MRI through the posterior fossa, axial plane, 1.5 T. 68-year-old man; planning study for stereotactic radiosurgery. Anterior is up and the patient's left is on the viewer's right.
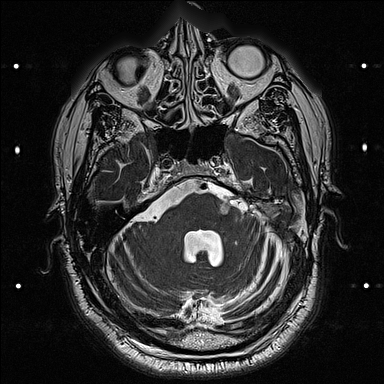
Slice 13 of 40, high-resolution T2-weighted (1.5 mm spacing, numbered from below).
Findings:
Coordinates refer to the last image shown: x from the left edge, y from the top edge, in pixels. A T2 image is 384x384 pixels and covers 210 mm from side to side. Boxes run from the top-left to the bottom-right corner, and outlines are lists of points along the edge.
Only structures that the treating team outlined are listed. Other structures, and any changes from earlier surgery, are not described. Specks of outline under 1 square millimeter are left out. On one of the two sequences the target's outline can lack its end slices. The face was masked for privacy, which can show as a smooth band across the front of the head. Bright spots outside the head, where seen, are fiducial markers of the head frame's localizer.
On the patient's left side there is a vestibular schwannoma: box left=219, top=202, right=230, bottom=214. Longest in-plane diameter 6.7 mm, perpendicular width 5.8 mm. Its signal is lower than that of CSF on this sequence.
IMPRESSION:
This level passes through the upper part of the tumor, which is 15 mm tall in all.